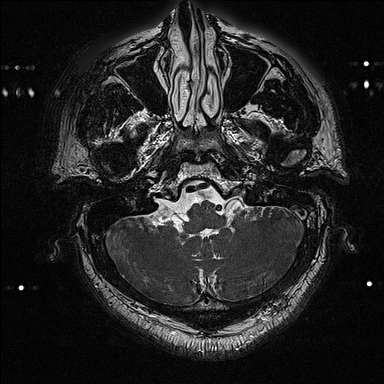
51-year-old man. Axial 1.5 T MRI through the skull base and posterior fossa, done to plan Gamma Knife treatment; right side of the patient on the left.
Slice 14 of 40, thin-slice T2-weighted TSE (1.5 mm spacing, numbered from below).
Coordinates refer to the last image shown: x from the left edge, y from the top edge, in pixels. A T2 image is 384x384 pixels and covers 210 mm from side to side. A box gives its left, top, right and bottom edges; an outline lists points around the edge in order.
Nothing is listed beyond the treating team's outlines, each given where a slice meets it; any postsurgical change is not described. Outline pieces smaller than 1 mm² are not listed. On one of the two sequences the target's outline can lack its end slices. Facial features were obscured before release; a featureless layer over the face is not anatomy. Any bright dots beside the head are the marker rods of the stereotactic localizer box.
Right vestibular schwannoma (acoustic neuroma): outline [168,209], [169,213], [164,219], [160,220], [157,218], [156,214], [159,209], [163,207]. On this slice it is 8 mm along its longest axis and 5.6 mm across.
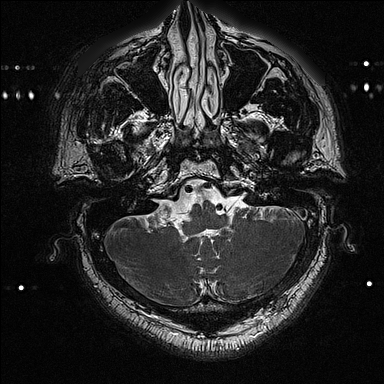
Next slice up, thin-slice T2-weighted TSE (15 of 40).
Tumor: outline [170,206], [172,210], [172,214], [168,220], [159,227], [154,226], [150,225], [148,219], [150,213], [157,208], [164,204], [167,204]. On this slice it is 14 mm along its longest axis and 9.9 mm across.
These levels pass through the lower part of a right vestibular schwannoma (acoustic neuroma) that spans 24 mm from bottom to top.